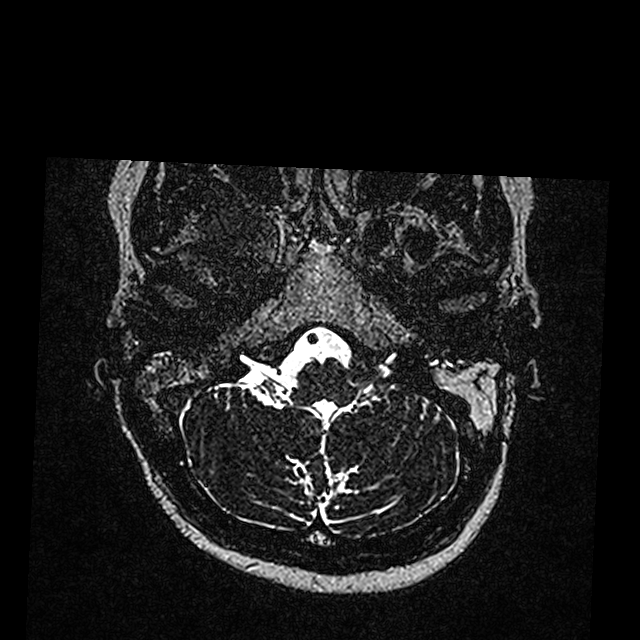
Routine MRI of the internal auditory meatuses and cerebellopontine angles, axial plane, 1.5 T, female patient. The patient's left is on the viewer's right.
High-resolution T2-weighted (SPACE), slice 22 of 72 (counted upward, 0.6 mm apart).
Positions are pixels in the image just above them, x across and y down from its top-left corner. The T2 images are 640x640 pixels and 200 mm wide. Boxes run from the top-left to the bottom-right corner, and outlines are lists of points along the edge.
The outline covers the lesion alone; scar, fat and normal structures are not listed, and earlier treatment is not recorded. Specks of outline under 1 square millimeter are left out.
On the patient's left side there is a vestibular schwannoma (acoustic neuroma): outline [350,359], [349,373], [352,377], [355,377], [355,378], [358,378], [360,380], [365,381], [367,379], [378,376], [381,373], [380,369], [378,367], [367,363], [366,360], [358,361], [354,357], [352,359]. It measures 11 x 6.6 mm on this slice (longest diameter and the width at right angles to it). Compared with the bright fluid it appears gray.
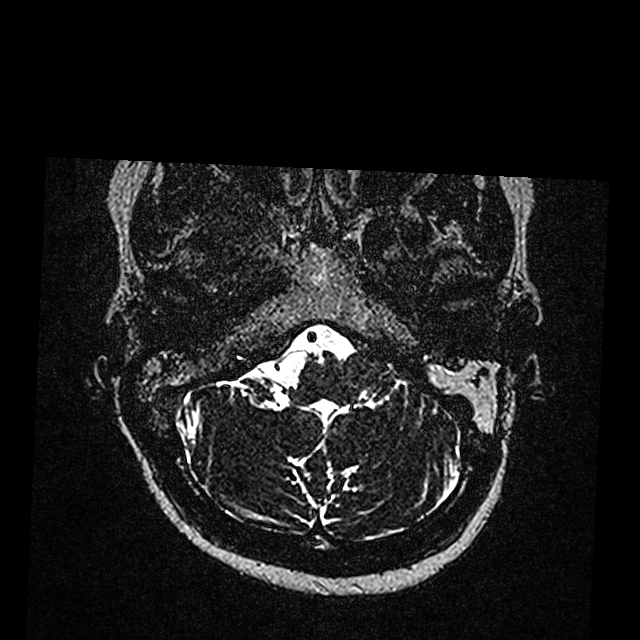
1.2 mm higher: slice 24/72.
The tumor on this image: outline [348,357], [344,362], [344,371], [351,374], [353,379], [353,386], [366,386], [368,384], [371,384], [378,377], [382,369], [381,364], [378,363], [377,360], [368,357], [365,354], [354,354]. It measures 12 x 10 mm on this slice (longest diameter and the width at right angles to it).
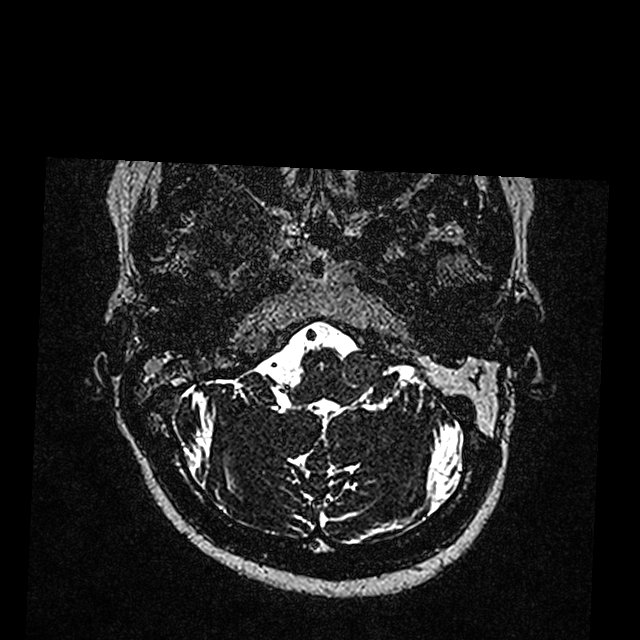
1.2 mm higher: slice 26/72.
The tumor on this image: outline [345,357], [343,361], [343,370], [347,372], [347,380], [351,384], [369,384], [370,382], [377,380], [380,376], [380,361], [373,354], [364,352], [351,352], [347,357]. It measures 12 x 11 mm on this slice (longest diameter and the width at right angles to it).
These levels pass through the lower part of the tumor, which is 19 mm tall in all.